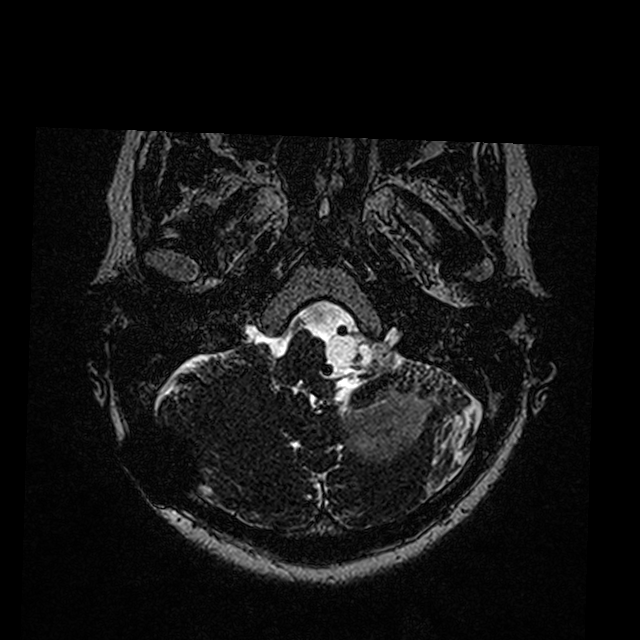
Routine clinical MRI of the inner ear region (axial, 1.5 T), female patient; right side of the patient on the left.
Heavily T2-weighted, slice 37 of 104 (counted upward, 0.6 mm apart).
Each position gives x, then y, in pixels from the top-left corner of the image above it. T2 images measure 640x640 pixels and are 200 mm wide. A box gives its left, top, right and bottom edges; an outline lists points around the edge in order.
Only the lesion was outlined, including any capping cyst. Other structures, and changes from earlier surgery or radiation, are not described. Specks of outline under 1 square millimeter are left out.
There is a left-sided vestibular schwannoma (acoustic neuroma), box {"x1": 326, "y1": 334, "x2": 393, "y2": 379}. Longest in-plane diameter 21 mm, perpendicular width 13 mm.
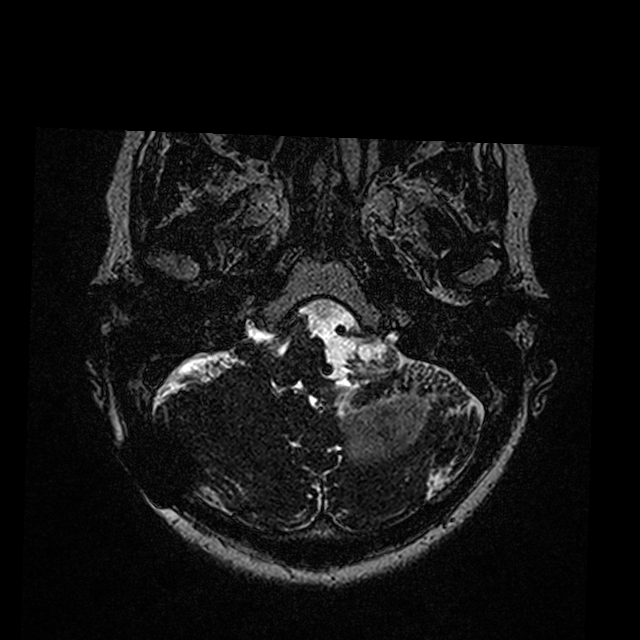
Slice 39 of 104.
Schwannoma, box {"x1": 329, "y1": 337, "x2": 398, "y2": 381}. Longest in-plane diameter 22 mm, perpendicular width 14 mm.
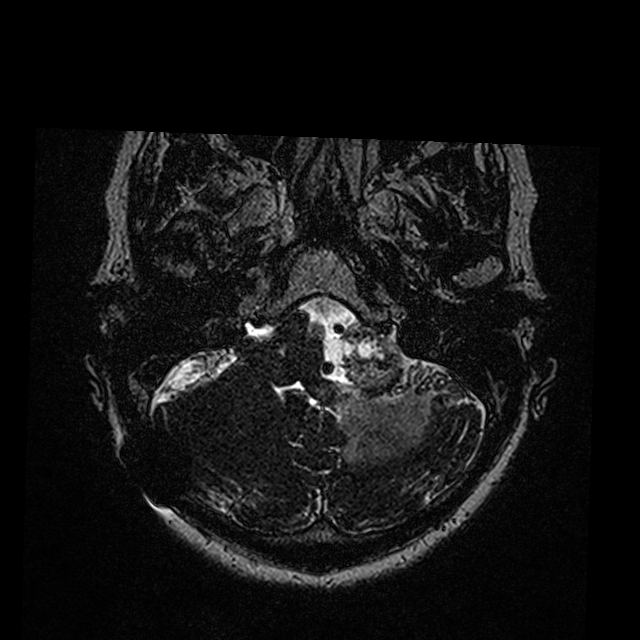
Slice 41 of 104.
Schwannoma, box {"x1": 328, "y1": 322, "x2": 402, "y2": 390}. Longest in-plane diameter 24 mm, perpendicular width 19 mm.
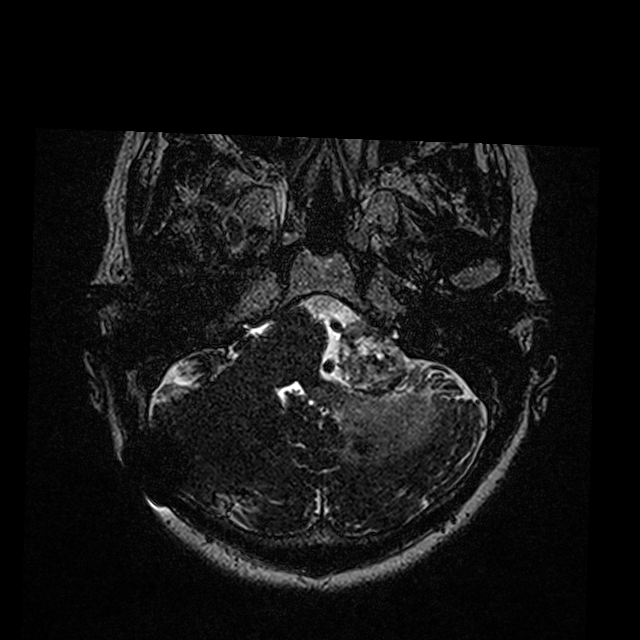
Slice 43 of 104.
Schwannoma, box {"x1": 332, "y1": 322, "x2": 405, "y2": 391}. Longest in-plane diameter 24 mm, perpendicular width 20 mm. It is darker than the cerebrospinal fluid.
These levels pass through the lower part of the tumor, which is 44 mm tall in all.